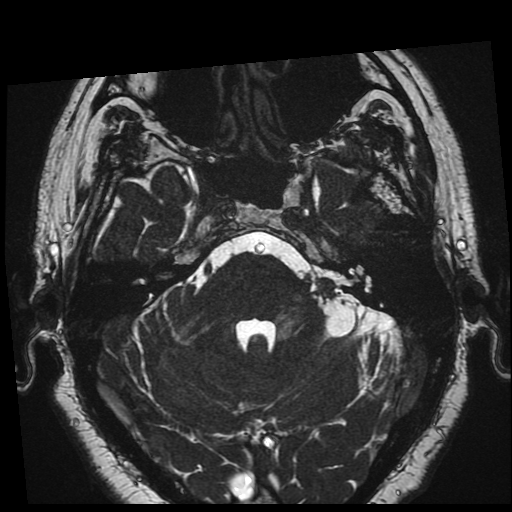
Routine clinical MRI of the inner ear region (axial, 1.5 T), man; right side of the patient on the left.
FIESTA image, slice 47/68 from the bottom; slice spacing 0.5 mm.
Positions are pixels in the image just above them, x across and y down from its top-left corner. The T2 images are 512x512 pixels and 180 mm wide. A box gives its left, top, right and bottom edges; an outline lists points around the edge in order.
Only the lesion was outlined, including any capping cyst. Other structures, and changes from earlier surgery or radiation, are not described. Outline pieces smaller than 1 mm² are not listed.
There is a left-sided acoustic neuroma (vestibular schwannoma), 2 parts, outline (x=317, y=279), (x=317, y=286), (x=318, y=286), (x=320, y=295), (x=322, y=296), (x=322, y=298), (x=327, y=299), (x=329, y=301), (x=334, y=300), (x=336, y=298), (x=336, y=295), (x=335, y=295), (x=335, y=291), (x=336, y=291), (x=335, y=282), (x=330, y=280), (x=329, y=278), (x=319, y=278), (x=319, y=279); box x1=306, y1=275, x2=311, y2=280. Its signal is lower than that of CSF on this sequence.
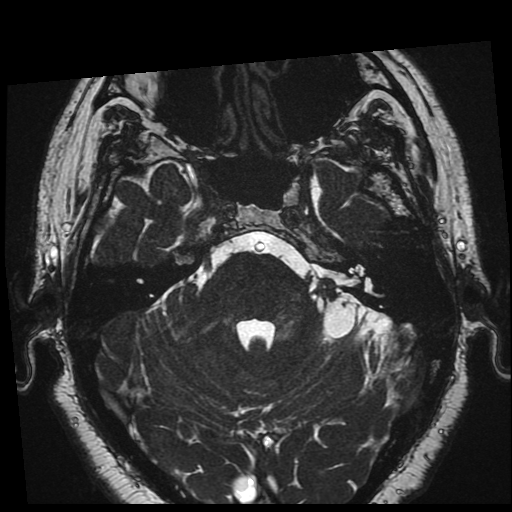
Slice 49 of 68, 1 mm higher.
Schwannoma, outline (x=318, y=279), (x=318, y=281), (x=317, y=281), (x=317, y=294), (x=321, y=298), (x=325, y=297), (x=329, y=301), (x=333, y=301), (x=336, y=296), (x=335, y=281), (x=331, y=280), (x=330, y=278), (x=320, y=278), (x=320, y=279). Longest in-plane diameter 9.3 mm, perpendicular width 7.7 mm. Its signal is lower than that of CSF on this sequence.
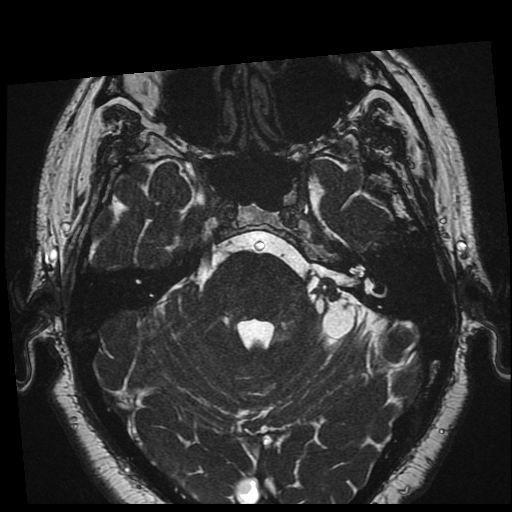
Slice 51 of 68, 1 mm higher.
Schwannoma, outline (x=321, y=278), (x=320, y=284), (x=316, y=287), (x=316, y=292), (x=320, y=293), (x=321, y=295), (x=327, y=296), (x=331, y=301), (x=340, y=300), (x=340, y=295), (x=338, y=294), (x=337, y=284), (x=335, y=283), (x=335, y=281), (x=332, y=279). Longest in-plane diameter 10 mm, perpendicular width 7.5 mm. Its signal is lower than that of CSF on this sequence.
These levels pass through the upper part of the tumor, which is 16 mm tall in all.